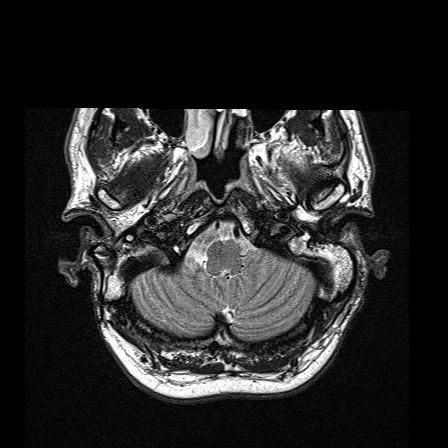
Routine clinical MRI of the inner ear region (axial, 3 T), man; right side of the patient on the left.
T2-weighted image, slice 5/20 from the bottom; slice spacing 2.2 mm.
Findings:
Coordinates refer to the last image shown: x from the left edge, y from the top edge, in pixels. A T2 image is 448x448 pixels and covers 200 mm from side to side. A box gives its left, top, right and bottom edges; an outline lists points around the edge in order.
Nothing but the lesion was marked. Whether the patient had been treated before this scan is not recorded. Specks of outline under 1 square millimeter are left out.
On the patient's right side there is a vestibular schwannoma (acoustic neuroma): box (x1=186 y1=260 x2=199 y2=275). It measures 6.8 x 5.9 mm on this slice (longest diameter and the width at right angles to it). This slice clips the lower edge of the tumor.
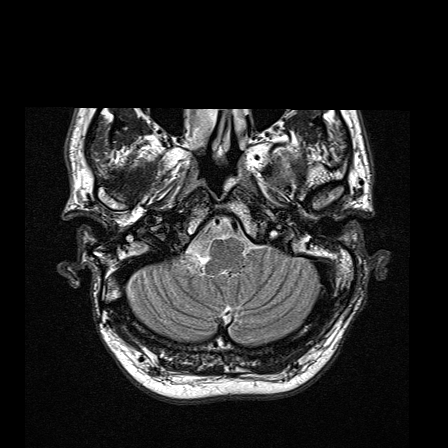
2.2 mm higher: slice 6/20.
Schwannoma, outline (195,247), (191,248), (190,254), (187,254), (184,258), (178,261), (179,265), (184,266), (188,270), (188,272), (193,276), (196,275), (200,270), (200,261), (198,260), (198,257), (205,258), (208,255), (206,250). It measures 14 x 12 mm on this slice (longest diameter and the width at right angles to it).
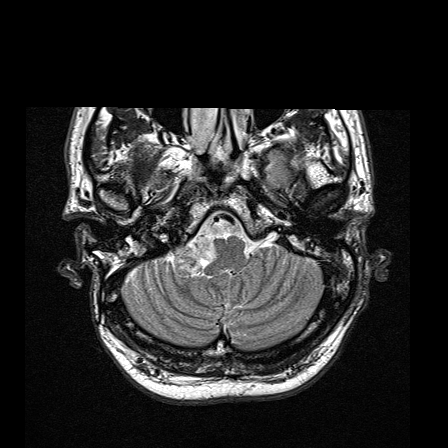
2.2 mm higher: slice 7/20.
Schwannoma, box (x1=171 y1=236 x2=215 y2=276). It measures 22 x 17 mm on this slice (longest diameter and the width at right angles to it).
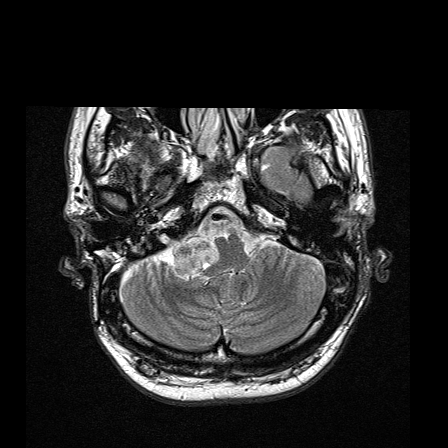
2.2 mm higher: slice 8/20.
Schwannoma, box (x1=157 y1=236 x2=218 y2=279). It measures 28 x 18 mm on this slice (longest diameter and the width at right angles to it).
Summary:
These levels pass through the lower part of the tumor, which is 29 mm tall in all.